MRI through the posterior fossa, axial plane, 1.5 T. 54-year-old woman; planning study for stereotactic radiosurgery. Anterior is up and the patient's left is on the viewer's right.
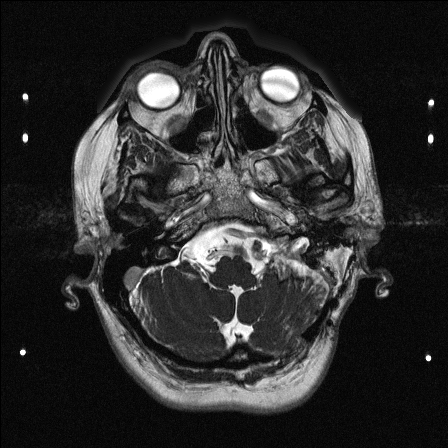
Thin-slice T2-weighted CISS, slice 24 of 80 (counted upward, 1.5 mm apart).
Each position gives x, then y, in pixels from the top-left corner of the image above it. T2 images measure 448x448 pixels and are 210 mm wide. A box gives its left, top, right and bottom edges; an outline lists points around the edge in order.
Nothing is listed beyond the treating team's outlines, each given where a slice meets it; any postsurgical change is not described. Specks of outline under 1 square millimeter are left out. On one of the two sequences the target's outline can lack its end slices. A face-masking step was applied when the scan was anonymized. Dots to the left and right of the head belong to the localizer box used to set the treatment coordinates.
Left acoustic neuroma (vestibular schwannoma): outline [255,243], [259,243], [262,249], [261,252], [263,254], [260,259], [256,259], [252,256], [252,246]. Longest in-plane diameter 8 mm, perpendicular width 5.4 mm. Its signal is lower than that of CSF on this sequence.
This level passes through the lower part of the tumor, which is 20 mm tall in all.